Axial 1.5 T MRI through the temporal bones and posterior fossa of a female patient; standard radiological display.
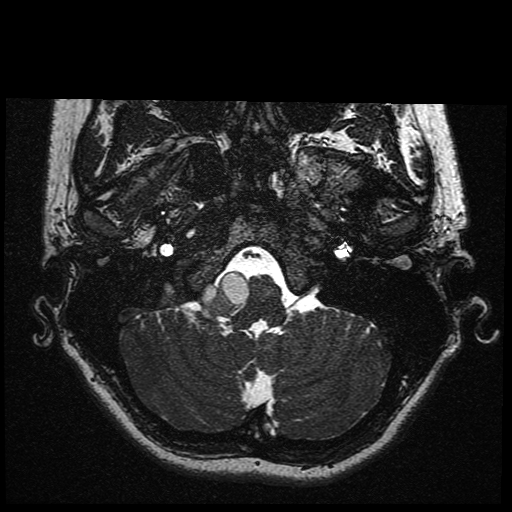
High-resolution T2-weighted (FIESTA), slice 22 of 96 (counted upward, 0.4 mm apart).
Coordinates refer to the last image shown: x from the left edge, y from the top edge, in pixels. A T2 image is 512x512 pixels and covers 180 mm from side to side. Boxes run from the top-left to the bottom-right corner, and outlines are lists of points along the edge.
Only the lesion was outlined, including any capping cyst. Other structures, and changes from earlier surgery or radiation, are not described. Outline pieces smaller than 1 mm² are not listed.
Right vestibular schwannoma (acoustic neuroma): box {"x1": 200, "y1": 273, "x2": 248, "y2": 316}. Longest in-plane diameter 19 mm, perpendicular width 15 mm. Compared with the bright fluid it appears gray.
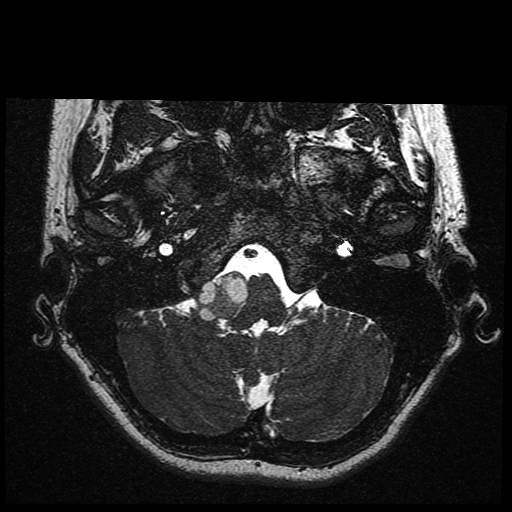
Slice 25 of 96.
The tumor on this image: box {"x1": 198, "y1": 271, "x2": 248, "y2": 320}. Longest in-plane diameter 22 mm, perpendicular width 16 mm. Its signal is lower than that of CSF on this sequence.
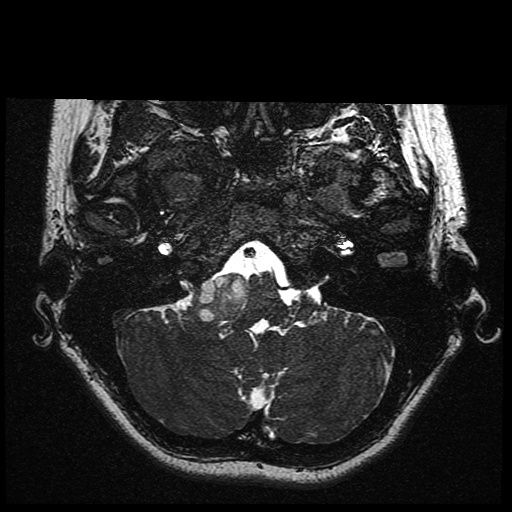
Slice 28 of 96.
The tumor on this image: box {"x1": 190, "y1": 274, "x2": 247, "y2": 324}. Longest in-plane diameter 24 mm, perpendicular width 17 mm. It is darker than the cerebrospinal fluid.
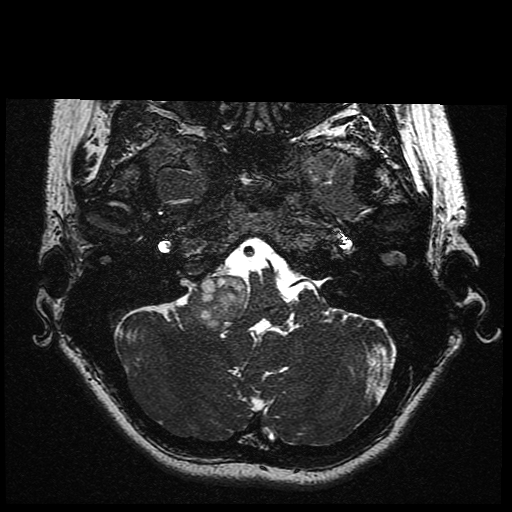
Slice 31 of 96.
The tumor on this image: box {"x1": 189, "y1": 266, "x2": 246, "y2": 332}. Longest in-plane diameter 24 mm, perpendicular width 20 mm.
These levels pass through the lower part of a right vestibular schwannoma (acoustic neuroma) that spans 33 mm from bottom to top.